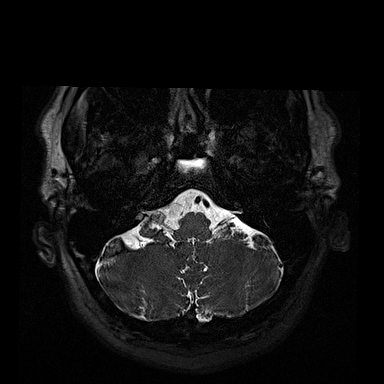
Routine clinical MRI of the inner ear region (axial, 3 T), male patient; right side of the patient on the left.
T2-weighted 3D SPACE image, slice 13/60 from the bottom; slice spacing 0.5 mm.
Findings:
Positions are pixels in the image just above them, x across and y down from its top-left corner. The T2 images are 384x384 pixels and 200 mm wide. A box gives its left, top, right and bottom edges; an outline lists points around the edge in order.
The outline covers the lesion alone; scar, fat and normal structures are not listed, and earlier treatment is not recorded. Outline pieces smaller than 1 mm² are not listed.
There is a right-sided acoustic neuroma (vestibular schwannoma), 2 parts, outline (x=165, y=214), (x=163, y=212), (x=153, y=213), (x=150, y=216), (x=150, y=220), (x=146, y=220), (x=143, y=223), (x=144, y=228), (x=148, y=228), (x=149, y=225), (x=152, y=222), (x=155, y=222), (x=157, y=225), (x=161, y=225), (x=164, y=222); box x1=137, y1=213, x2=143, y2=220. It is darker than the cerebrospinal fluid.
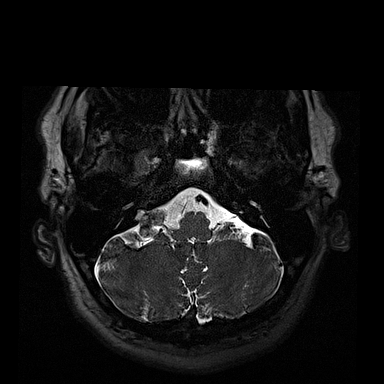
Slice 15 of 60.
The tumor on this image: outline (x=164, y=211), (x=159, y=209), (x=138, y=211), (x=135, y=220), (x=141, y=222), (x=140, y=232), (x=142, y=236), (x=149, y=235), (x=149, y=229), (x=152, y=225), (x=160, y=225), (x=164, y=222). On this slice it is 17 mm along its longest axis and 14 mm across.
Impression:
These levels pass through the lower part of a right acoustic neuroma (vestibular schwannoma) that spans 22 mm from bottom to top.